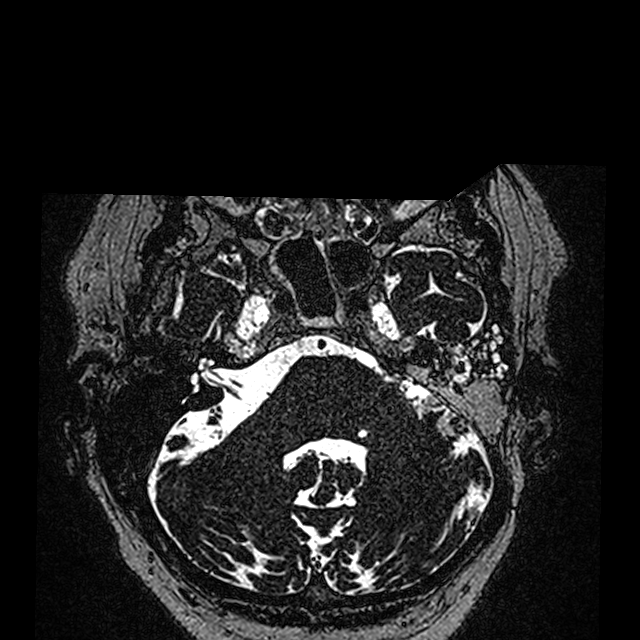
Axial 1.5 T MRI through the temporal bones and posterior fossa of a man; standard radiological display. The slices are somewhat oblique; heights and depths follow the stack.
Slice 56 of 88, heavily T2-weighted (0.6 mm spacing, numbered from below).
Findings:
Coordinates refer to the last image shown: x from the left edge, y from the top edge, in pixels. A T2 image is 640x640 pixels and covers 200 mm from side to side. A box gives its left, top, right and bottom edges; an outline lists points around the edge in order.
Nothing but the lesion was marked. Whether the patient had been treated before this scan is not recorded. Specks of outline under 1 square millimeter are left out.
On the patient's left side there is a vestibular schwannoma (acoustic neuroma): box x1=377, y1=358, x2=407, y2=377. On this slice it is 10 mm along its longest axis and 5.4 mm across. This slice clips the lower edge of the tumor.
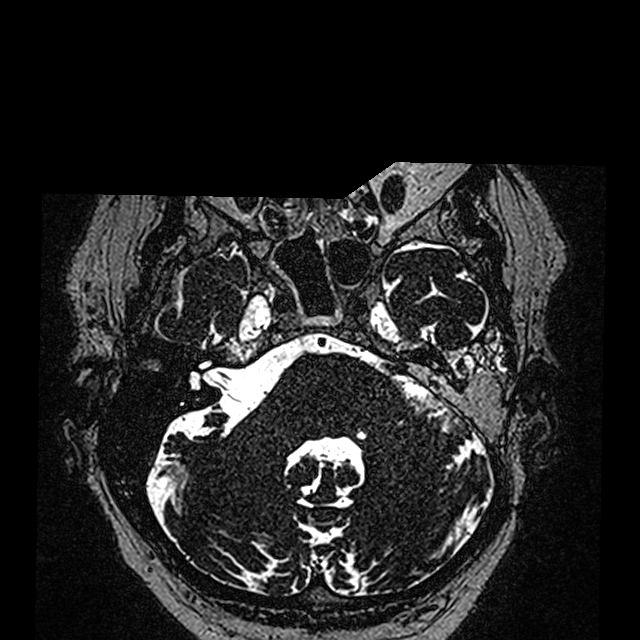
1.2 mm higher: slice 58/88.
The tumor on this image: box x1=381, y1=363, x2=409, y2=374. On this slice it is 8.9 mm along its longest axis and 4.3 mm across.
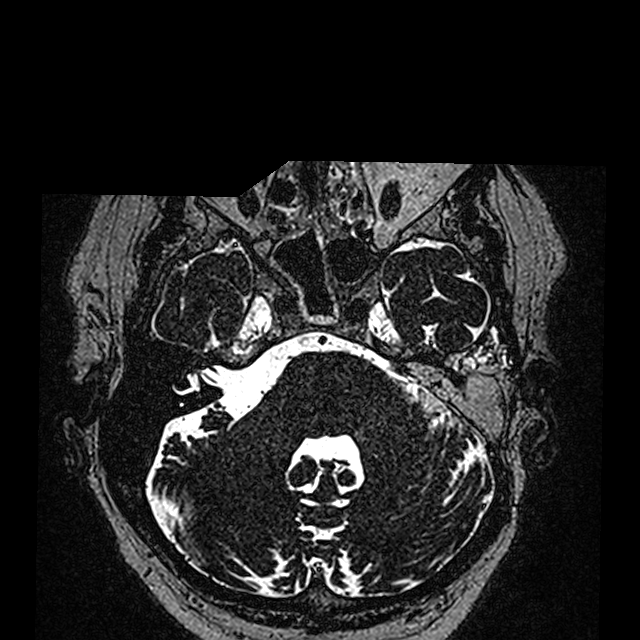
1.2 mm higher: slice 60/88.
The tumor on this image: box x1=391, y1=363, x2=411, y2=377. On this slice it is 7 mm along its longest axis and 4.1 mm across.
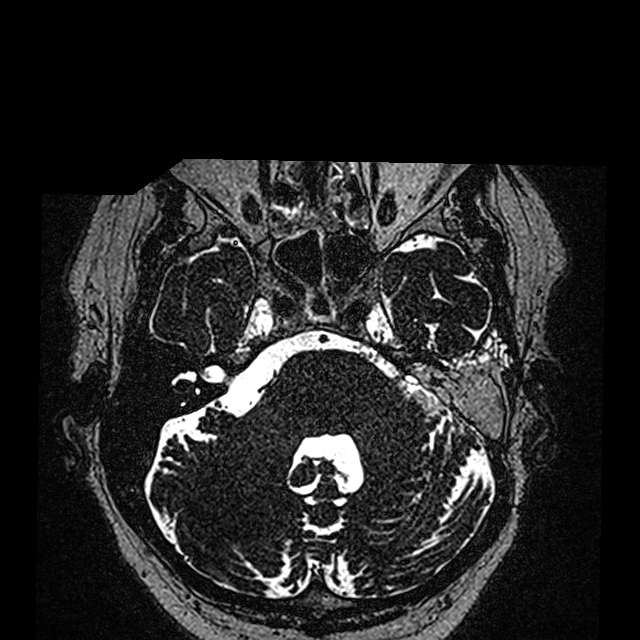
1.2 mm higher: slice 62/88.
The tumor on this image: box x1=397, y1=367, x2=407, y2=374. On this slice it is 3.6 mm along its longest axis and 1.7 mm across. This is the highest slice with a tumor outline.
IMPRESSION:
Left vestibular schwannoma (acoustic neuroma), 10 x 5.4 mm at its widest on T2, 4.2 mm craniocaudally; volume 0.08 cm³.